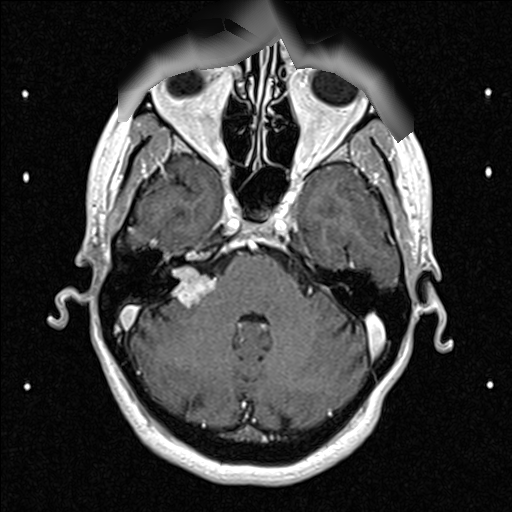
MRI through the posterior fossa, axial plane, 1.5 T. 59-year-old female patient; planning study for stereotactic radiosurgery. Anterior is up and the patient's left is on the viewer's right.
T1-weighted with contrast, slice 44 of 120 (counted upward, 1.5 mm apart).
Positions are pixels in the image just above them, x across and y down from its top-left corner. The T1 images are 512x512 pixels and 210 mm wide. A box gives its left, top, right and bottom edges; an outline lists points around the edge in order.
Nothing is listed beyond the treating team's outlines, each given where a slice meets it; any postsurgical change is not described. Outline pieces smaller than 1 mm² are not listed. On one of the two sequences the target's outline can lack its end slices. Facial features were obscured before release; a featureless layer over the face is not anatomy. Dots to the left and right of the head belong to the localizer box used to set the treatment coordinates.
Right vestibular schwannoma: outline (217,286), (199,304), (192,305), (190,308), (187,308), (177,297), (172,294), (181,281), (173,275), (172,270), (186,266), (191,267), (200,275), (207,275), (217,283). On this slice it is 19 mm along its longest axis and 16 mm across. The lesion enhances.
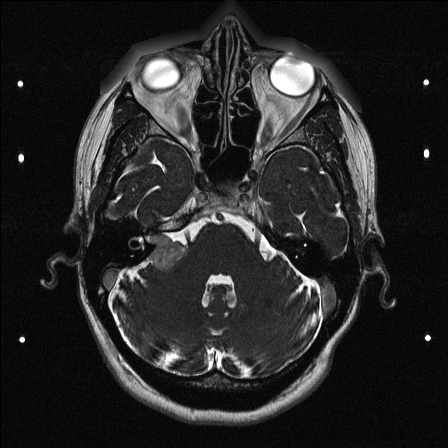
The matching heavily T2-weighted 3D CISS slice (39 of 80).
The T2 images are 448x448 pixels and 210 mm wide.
The tumor on this image: outline (188,249), (187,254), (173,268), (164,272), (157,268), (154,265), (154,261), (148,259), (150,255), (157,246), (150,240), (150,236), (154,235), (165,236), (173,242), (180,242). On this slice it is 19 mm along its longest axis and 18 mm across. It is darker than the cerebrospinal fluid.
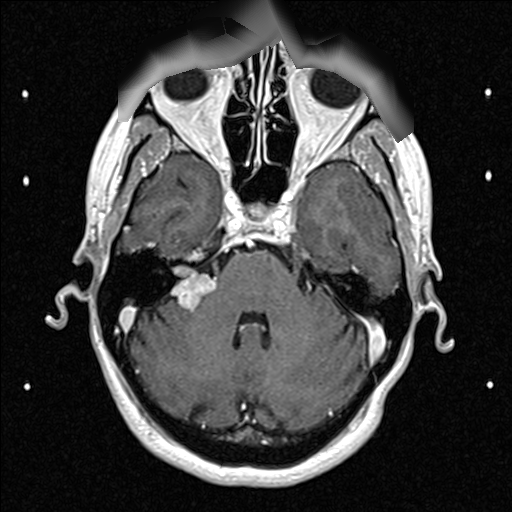
Next slice up, T1-weighted with contrast (45 of 120).
The tumor on this image: outline (214,291), (207,295), (199,306), (192,310), (182,307), (178,303), (177,296), (171,294), (173,288), (184,279), (175,275), (174,268), (178,266), (184,267), (195,271), (199,275), (208,274), (211,279), (216,283). On this slice it is 19 mm along its longest axis and 19 mm across. It is bright after contrast.
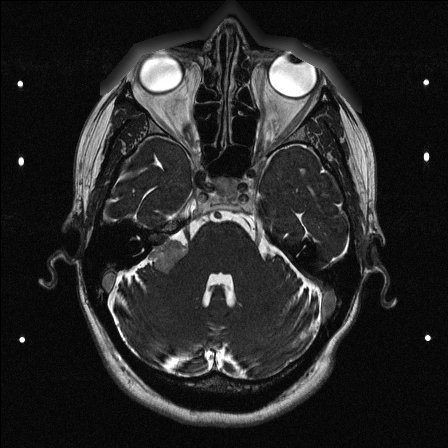
The matching heavily T2-weighted 3D CISS slice (40 of 80).
The tumor on this image: outline (188,250), (186,256), (180,260), (172,270), (166,272), (159,270), (155,267), (152,259), (154,255), (152,255), (153,254), (154,247), (156,247), (152,245), (152,243), (155,242), (155,241), (159,239), (172,239), (180,242). On this slice it is 17 mm along its longest axis and 16 mm across.
Right vestibular schwannoma, 19 x 16 mm at its widest on T1, 18 mm craniocaudally; volume 1.8 cm³.